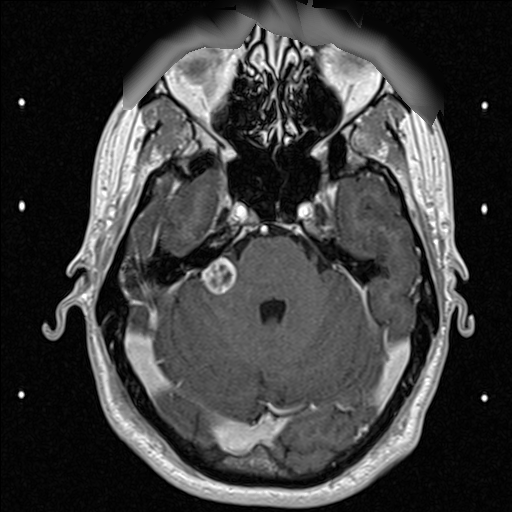
MRI through the posterior fossa, axial plane, 1.5 T. 44-year-old male patient; planning study for stereotactic radiosurgery. Anterior is up and the patient's left is on the viewer's right.
Slice 47 of 120, contrast-enhanced T1-weighted 3D gradient-echo (1.5 mm spacing, numbered from below).
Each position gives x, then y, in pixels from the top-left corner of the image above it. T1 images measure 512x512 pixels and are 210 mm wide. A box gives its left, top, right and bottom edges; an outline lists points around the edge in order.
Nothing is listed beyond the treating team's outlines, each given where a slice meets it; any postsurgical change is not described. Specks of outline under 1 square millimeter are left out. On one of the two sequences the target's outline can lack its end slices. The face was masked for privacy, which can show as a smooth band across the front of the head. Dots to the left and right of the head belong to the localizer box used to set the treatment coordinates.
On the patient's right side there is a vestibular schwannoma: outline [202,277], [202,271], [221,257], [230,261], [237,271], [236,280], [233,286], [225,294], [220,295], [215,294], [210,292], [205,285]. Longest in-plane diameter 16 mm, perpendicular width 14 mm. Enhancement is heterogeneous, with some poorly enhancing parts.
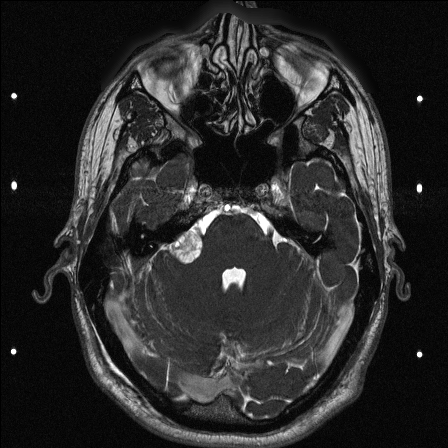
Thin-slice T2-weighted CISS image at about the same level (slice 18 of 80).
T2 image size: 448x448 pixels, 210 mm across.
Schwannoma, outline [202,241], [201,254], [192,263], [188,264], [182,264], [173,255], [172,249], [172,244], [180,236], [187,231], [192,231], [196,233]. Longest in-plane diameter 16 mm, perpendicular width 15 mm.
This level passes through the upper part of a right vestibular schwannoma that spans 20 mm from bottom to top.